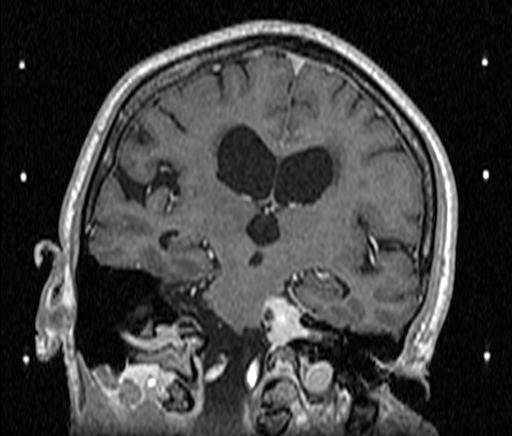
Stereotactic planning MRI (1.5 T), 71-year-old male patient, reformatted in the coronal plane from axial slices. Superior is up; the patient's left is on the viewer's right.
Coronal view 1/3 (anterior first), T1-weighted with contrast.
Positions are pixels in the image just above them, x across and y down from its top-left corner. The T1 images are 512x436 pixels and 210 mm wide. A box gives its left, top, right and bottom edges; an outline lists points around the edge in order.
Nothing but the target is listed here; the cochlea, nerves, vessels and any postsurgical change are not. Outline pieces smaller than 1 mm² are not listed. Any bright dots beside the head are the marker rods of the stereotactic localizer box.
Left vestibular schwannoma (acoustic neuroma): box left=263, top=296, right=320, bottom=353. It measures 23 mm from side to side and 23 mm from top to bottom in this plane. It is bright after contrast.
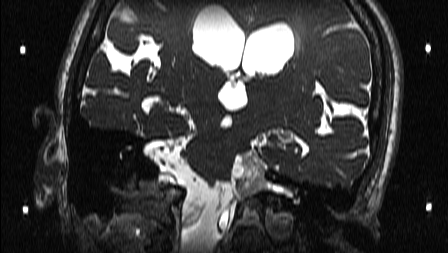
The same plane, high-resolution T2-weighted (CISS).
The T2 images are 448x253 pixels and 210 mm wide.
Schwannoma, box left=233, top=154, right=283, bottom=204. It measures 23 mm from side to side and 23 mm from top to bottom in this plane.
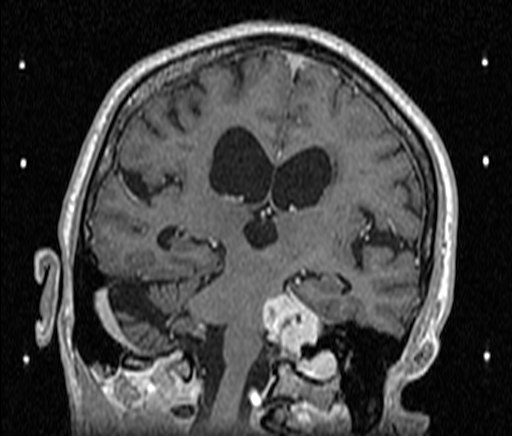
Coronal view 2/3 (anterior first), T1-weighted with contrast.
Schwannoma, box left=261, top=295, right=320, bottom=361. It measures 24 mm from side to side and 27 mm from top to bottom in this plane. It is bright after contrast.
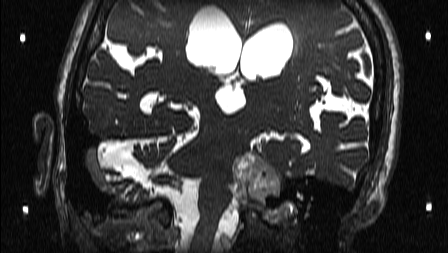
The same plane, high-resolution T2-weighted (CISS).
Schwannoma, box left=231, top=153, right=283, bottom=211. It measures 24 mm from side to side and 27 mm from top to bottom in this plane. Its signal is lower than that of CSF on this sequence.
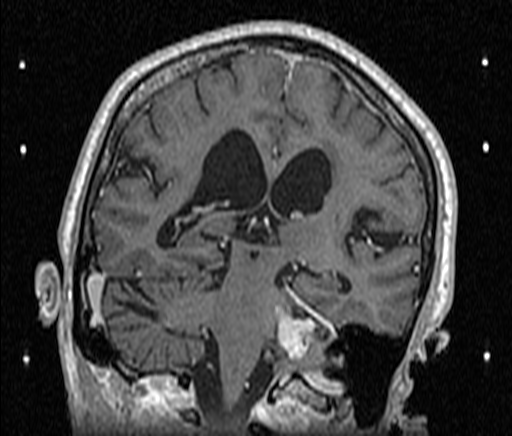
Coronal view 3/3 (anterior first), T1-weighted with contrast.
Schwannoma, box left=274, top=306, right=318, bottom=361. It measures 18 mm from side to side and 23 mm from top to bottom in this plane.
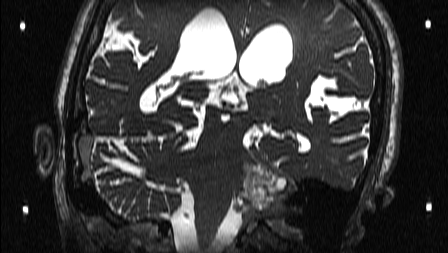
The same plane, high-resolution T2-weighted (CISS).
Schwannoma, box left=242, top=163, right=281, bottom=211. It measures 18 mm from side to side and 22 mm from top to bottom in this plane.
From the outlines on all axial T1 slices, the tumor spans 26 mm from side to side, 23 mm from front to back and 27 mm from bottom to top; its volume is 5.7 cm³.